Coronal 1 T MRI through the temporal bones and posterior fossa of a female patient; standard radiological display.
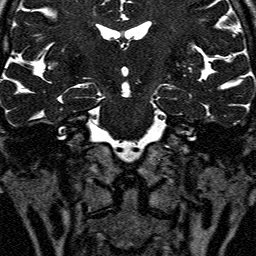
Slice 11 of 30, thin-slice T2-weighted (0.7 mm spacing, numbered from anterior to posterior).
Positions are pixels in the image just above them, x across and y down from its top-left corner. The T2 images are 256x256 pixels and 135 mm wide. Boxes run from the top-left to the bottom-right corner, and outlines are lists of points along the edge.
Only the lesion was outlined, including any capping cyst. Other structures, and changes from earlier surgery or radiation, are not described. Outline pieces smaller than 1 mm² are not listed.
Left acoustic neuroma (vestibular schwannoma): box (x1=166 y1=126 x2=187 y2=132). On this slice it is 11 mm along its longest axis and 3.7 mm across.
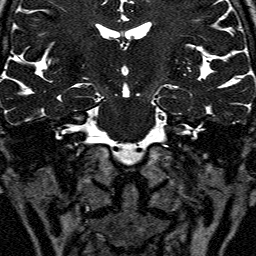
Slice 13 of 30, 1.4 mm further back.
The tumor on this image: outline (163,126), (164,131), (171,132), (171,133), (181,132), (183,130), (186,130), (186,127), (184,127), (184,126), (169,126), (169,125). On this slice it is 12 mm along its longest axis and 4.7 mm across. Compared with the bright fluid it appears gray.
Largest coronal size 12 x 4.7 mm, anteroposterior extent 13 mm, volume 0.42 cm³ (from the outlines on all slices).